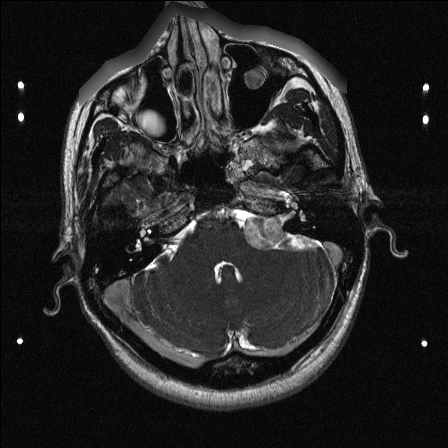
Axial MRI of the head at 1.5 T in a 42-year-old female patient, acquired for Gamma Knife radiosurgery planning. The patient's right is on the left of the image.
Slice 27 of 80, thin-slice T2-weighted CISS (1.5 mm spacing, numbered from below).
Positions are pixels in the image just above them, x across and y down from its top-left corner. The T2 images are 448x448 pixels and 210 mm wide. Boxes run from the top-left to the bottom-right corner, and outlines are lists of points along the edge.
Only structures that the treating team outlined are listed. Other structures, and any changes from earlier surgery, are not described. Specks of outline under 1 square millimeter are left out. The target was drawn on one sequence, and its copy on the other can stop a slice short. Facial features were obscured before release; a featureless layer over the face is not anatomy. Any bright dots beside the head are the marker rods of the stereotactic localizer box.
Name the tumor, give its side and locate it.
Acoustic neuroma (vestibular schwannoma) on the left, outline (245 240), (254 248), (266 252), (283 238), (282 219), (281 217), (254 216), (246 223), (243 232). On this slice it is 20 mm along its longest axis and 17 mm across. Compared with the bright fluid it appears gray.
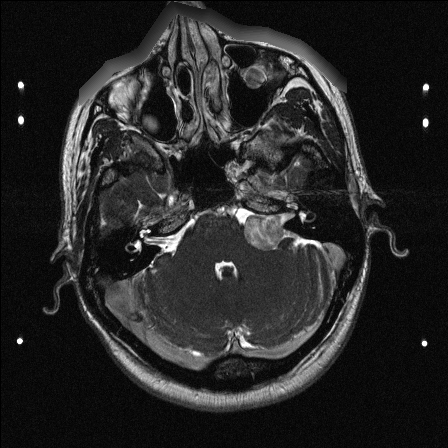
Next slice up, thin-slice T2-weighted CISS (28 of 80).
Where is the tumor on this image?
The tumor on this image: outline (282 215), (284 221), (282 237), (273 249), (269 251), (259 250), (247 242), (243 231), (244 226), (249 217), (254 215). On this slice it is 21 mm along its longest axis and 18 mm across.
These levels pass through the middle part of a left acoustic neuroma (vestibular schwannoma) that spans 15 mm from bottom to top.